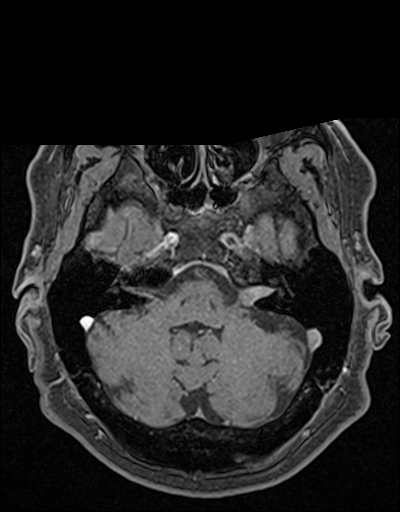
Axial 1.5 T MRI through the temporal bones and posterior fossa of a male patient; standard radiological display.
Contrast-enhanced T1-weighted, slice 18 of 36 (counted upward, 0.9 mm apart).
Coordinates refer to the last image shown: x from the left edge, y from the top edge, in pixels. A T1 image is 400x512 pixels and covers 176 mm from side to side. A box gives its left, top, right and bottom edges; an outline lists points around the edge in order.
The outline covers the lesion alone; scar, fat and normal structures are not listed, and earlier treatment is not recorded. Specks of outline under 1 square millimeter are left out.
On the patient's left side there is a vestibular schwannoma: outline [278, 288], [271, 287], [269, 285], [254, 285], [251, 287], [246, 287], [245, 289], [240, 290], [238, 294], [238, 301], [240, 305], [244, 307], [252, 307], [254, 302], [258, 299], [265, 299], [274, 295]. It measures 18 x 9.1 mm on this slice (longest diameter and the width at right angles to it).
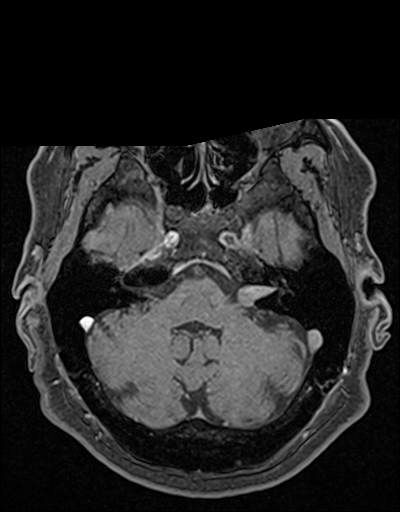
0.9 mm higher: slice 19/36.
Tumor: outline [238, 302], [245, 307], [251, 307], [256, 301], [262, 299], [266, 295], [274, 293], [275, 291], [277, 291], [278, 288], [277, 287], [266, 287], [264, 285], [241, 286], [241, 287], [239, 287], [239, 290], [237, 293]. It measures 19 x 10 mm on this slice (longest diameter and the width at right angles to it).
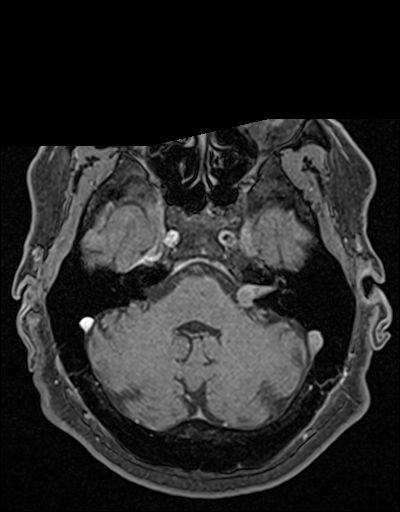
0.9 mm higher: slice 20/36.
Tumor: outline [236, 297], [240, 305], [244, 306], [245, 308], [251, 308], [254, 306], [254, 299], [257, 299], [271, 291], [275, 291], [277, 287], [254, 285], [252, 283], [247, 283], [241, 285], [238, 288]. It measures 18 x 11 mm on this slice (longest diameter and the width at right angles to it).
Largest axial size 19 x 10 mm, craniocaudal extent 11 mm, volume 0.69 cm³ (from the T1 outlines on all slices).